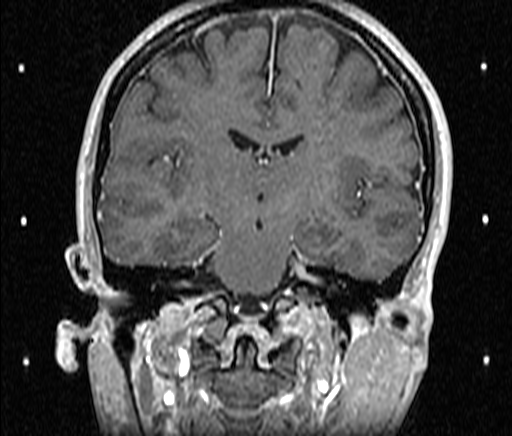
Stereotactic planning MRI (1.5 T), 39-year-old female patient, reformatted in the coronal plane from axial slices. Superior is up; the patient's left is on the viewer's right.
Coronal view 1/3 (anterior first), post-gadolinium T1-weighted.
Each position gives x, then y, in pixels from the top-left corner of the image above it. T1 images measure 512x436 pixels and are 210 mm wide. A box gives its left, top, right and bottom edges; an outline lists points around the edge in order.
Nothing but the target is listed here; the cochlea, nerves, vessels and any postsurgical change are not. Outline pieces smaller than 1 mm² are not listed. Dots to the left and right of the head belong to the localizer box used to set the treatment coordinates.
On the patient's left side there is a vestibular schwannoma: 2 parts, box x1=296, y1=255, x2=311, y2=280; box x1=314, y1=279, x2=321, y2=283. It is bright after contrast.
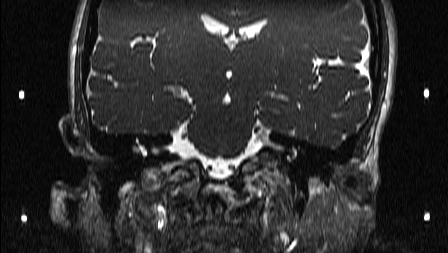
The same plane, thin-slice T2-weighted CISS.
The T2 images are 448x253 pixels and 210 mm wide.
Tumor: 2 parts, box x1=260, y1=124, x2=273, y2=147; box x1=276, y1=145, x2=282, y2=149.
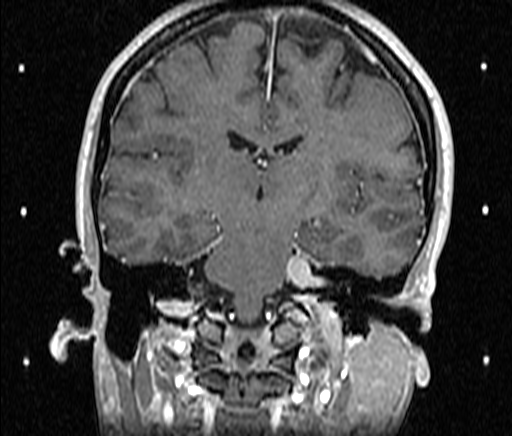
Coronal view 2/3 (anterior first), post-gadolinium T1-weighted.
Tumor: box x1=286, y1=254, x2=325, y2=290. Transverse 16 mm, craniocaudal 15 mm in this plane. The lesion enhances fairly homogeneously.
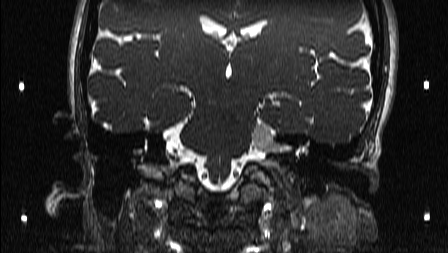
The same plane, thin-slice T2-weighted CISS.
Tumor: box x1=252, y1=124, x2=285, y2=155. Transverse 15 mm, craniocaudal 15 mm in this plane. Compared with the bright fluid it appears gray.
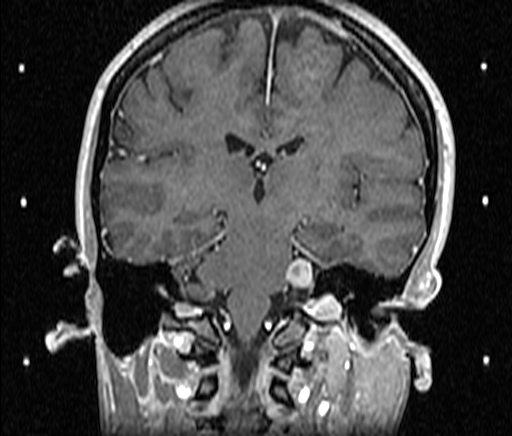
Coronal view 3/3 (anterior first), post-gadolinium T1-weighted.
Tumor: box x1=286, y1=258, x2=313, y2=287. Transverse 11 mm, craniocaudal 12 mm in this plane. The lesion enhances.
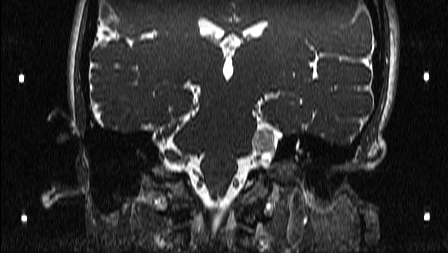
The same plane, thin-slice T2-weighted CISS.
Tumor: box x1=252, y1=127, x2=275, y2=153. Transverse 11 mm, craniocaudal 12 mm in this plane. Its signal is lower than that of CSF on this sequence.
From the outlines on all axial T2 slices, the tumor spans 17 mm from side to side, 16 mm from front to back and 15 mm from bottom to top; its volume is 1.3 cm³.